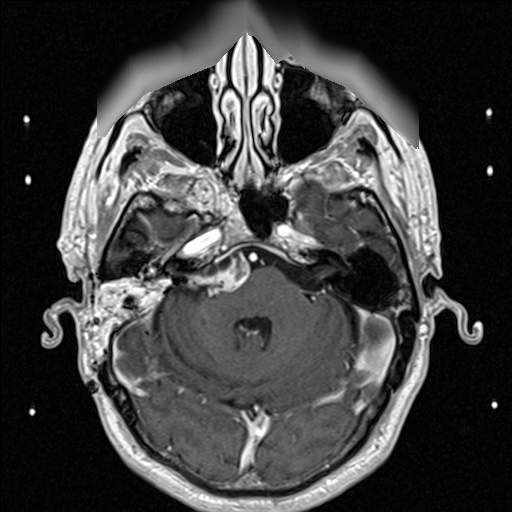
Stereotactic planning MRI (1.5 T), axial, 67-year-old man. Standard radiological display.
Contrast-enhanced T1-weighted 3D gradient-echo image, slice 36/120 from the bottom; slice spacing 1.5 mm.
FINDINGS:
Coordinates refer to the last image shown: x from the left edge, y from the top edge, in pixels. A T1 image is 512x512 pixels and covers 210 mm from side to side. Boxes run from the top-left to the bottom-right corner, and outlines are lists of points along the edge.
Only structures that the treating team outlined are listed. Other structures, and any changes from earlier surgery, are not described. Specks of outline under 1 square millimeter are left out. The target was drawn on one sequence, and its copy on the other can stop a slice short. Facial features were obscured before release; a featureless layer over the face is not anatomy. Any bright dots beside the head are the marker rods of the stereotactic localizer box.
Right vestibular schwannoma: box {"left": 187, "top": 250, "right": 251, "bottom": 293}. Longest in-plane diameter 27 mm, perpendicular width 16 mm. It is largely non-enhancing inside, a cystic-looking pattern.
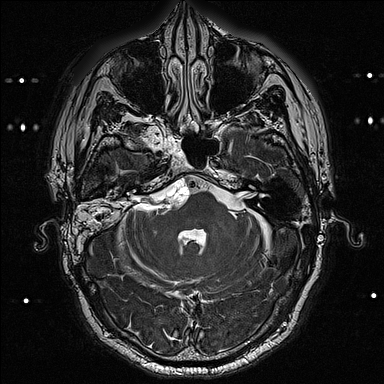
Nearly the same level, thin-slice T2-weighted TSE, slice 15/40.
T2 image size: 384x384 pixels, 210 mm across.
The tumor on this image: box {"left": 142, "top": 178, "right": 191, "bottom": 211}. Longest in-plane diameter 27 mm, perpendicular width 17 mm.
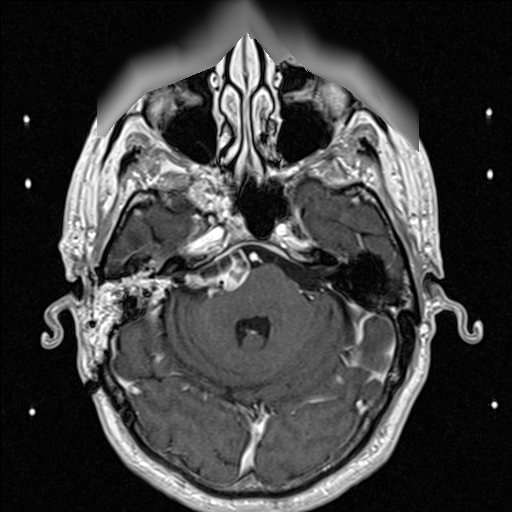
Slice 37 of 120, contrast-enhanced T1-weighted 3D gradient-echo.
The tumor on this image: box {"left": 184, "top": 250, "right": 251, "bottom": 293}. Longest in-plane diameter 28 mm, perpendicular width 16 mm. Much of its interior does not enhance and looks cystic.
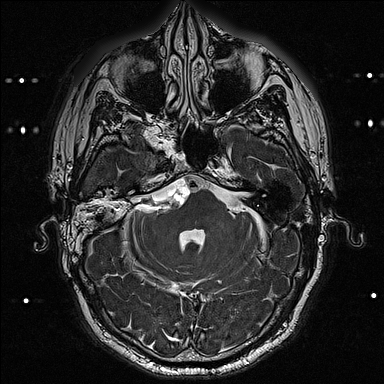
Nearly the same level, thin-slice T2-weighted TSE, slice 16/40.
The tumor on this image: box {"left": 141, "top": 178, "right": 190, "bottom": 210}. Longest in-plane diameter 28 mm, perpendicular width 16 mm.
IMPRESSION:
The tumor is at its widest on T1 slice 37: 28 x 16 mm. Over all slices it is 24 mm tall, with a volume of 4.8 cm³.